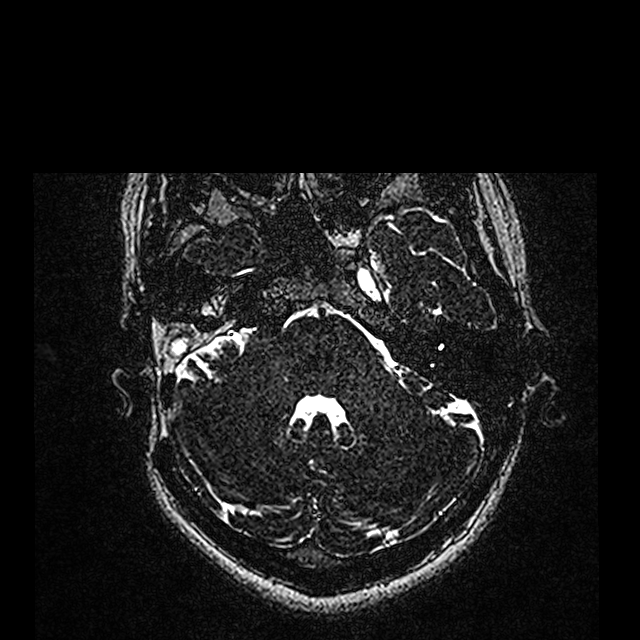
Axial 1.5 T MRI through the temporal bones and posterior fossa of a female patient; standard radiological display.
High-resolution T2-weighted (SPACE), slice 42 of 72 (counted upward, 0.6 mm apart).
FINDINGS:
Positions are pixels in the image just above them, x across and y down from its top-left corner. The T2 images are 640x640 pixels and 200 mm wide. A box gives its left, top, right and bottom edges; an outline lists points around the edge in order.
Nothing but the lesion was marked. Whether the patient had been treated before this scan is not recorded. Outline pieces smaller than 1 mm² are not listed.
Right vestibular schwannoma: box left=258, top=326, right=280, bottom=338. It measures 7 x 3.6 mm on this slice (longest diameter and the width at right angles to it).
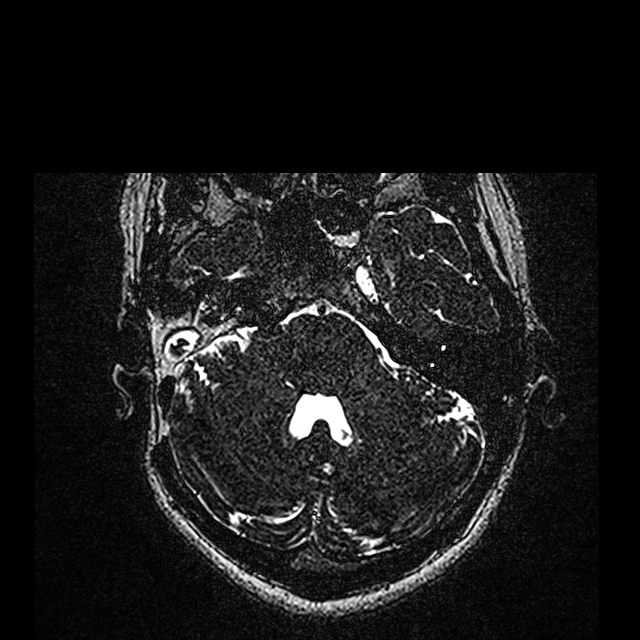
Slice 44 of 72, 1.2 mm higher.
Schwannoma, box left=259, top=322, right=280, bottom=336. It measures 6.6 x 4.8 mm on this slice (longest diameter and the width at right angles to it).
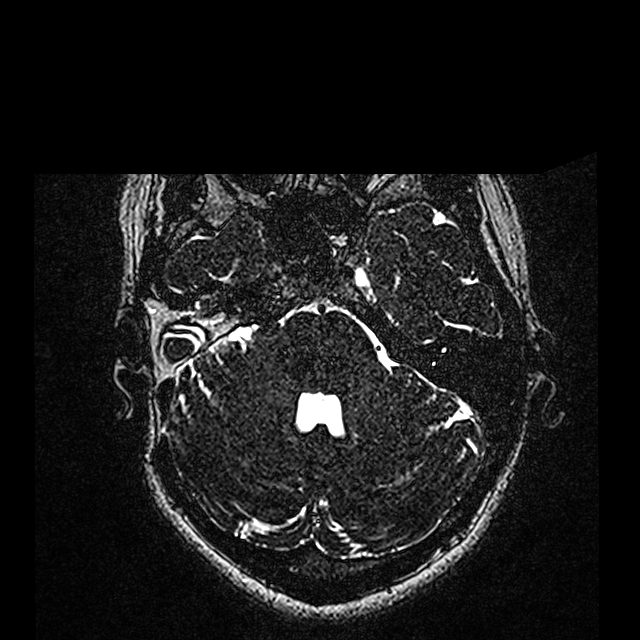
Slice 46 of 72, 1.2 mm higher.
Schwannoma, box left=261, top=321, right=276, bottom=334. It measures 4.9 x 3.9 mm on this slice (longest diameter and the width at right angles to it).
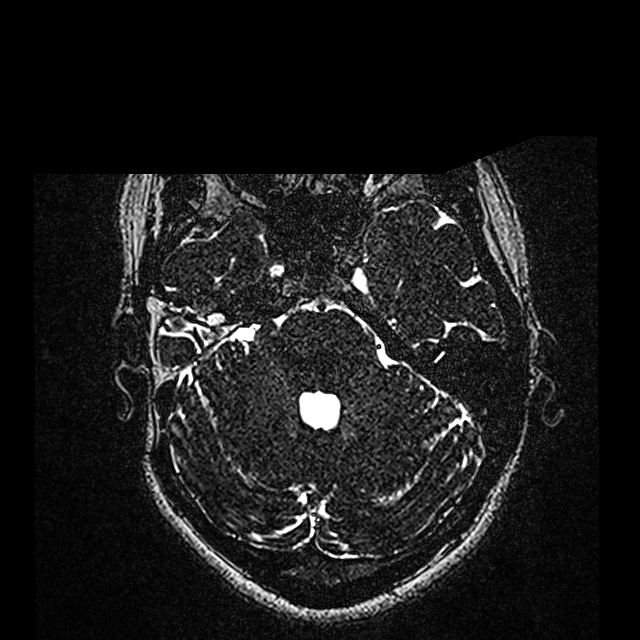
Slice 48 of 72, 1.2 mm higher.
Schwannoma, box left=263, top=318, right=275, bottom=331. It measures 4.4 x 3.6 mm on this slice (longest diameter and the width at right angles to it).
Impression:
These levels pass through the upper part of a right vestibular schwannoma that spans 9 mm from bottom to top.